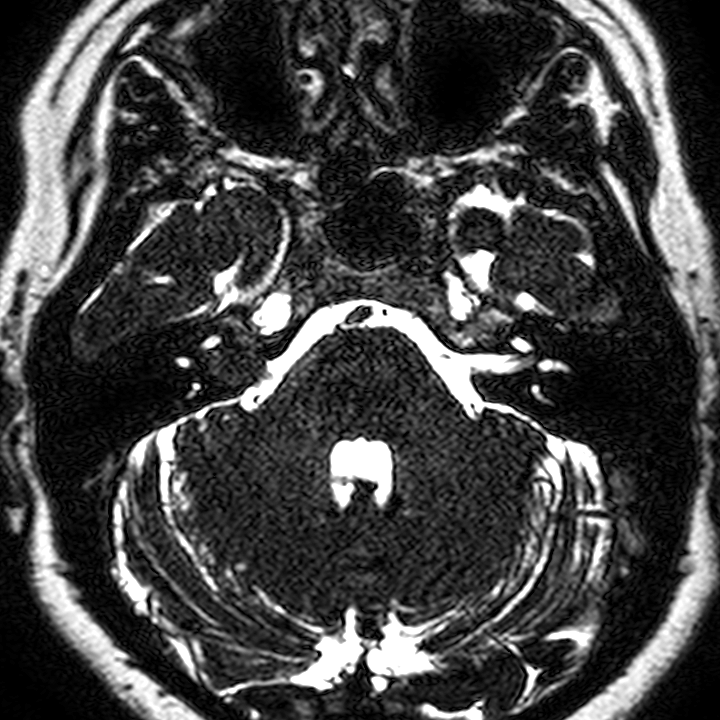
Axial MRI of the internal auditory canals at 1.5 T in a woman, from routine clinical care. The patient's right is on the left of the image.
High-resolution T2-weighted (DRIVE), slice 37 of 67 (counted upward, 0.6 mm apart).
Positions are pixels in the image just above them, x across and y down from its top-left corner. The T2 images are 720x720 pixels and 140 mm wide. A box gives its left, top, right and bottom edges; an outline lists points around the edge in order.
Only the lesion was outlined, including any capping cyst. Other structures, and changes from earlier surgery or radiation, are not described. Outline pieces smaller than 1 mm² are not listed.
On the patient's right side there is an acoustic neuroma (vestibular schwannoma): box [209, 346, 262, 390]. Longest in-plane diameter 11 mm, perpendicular width 8.3 mm. Compared with the bright fluid it appears gray.
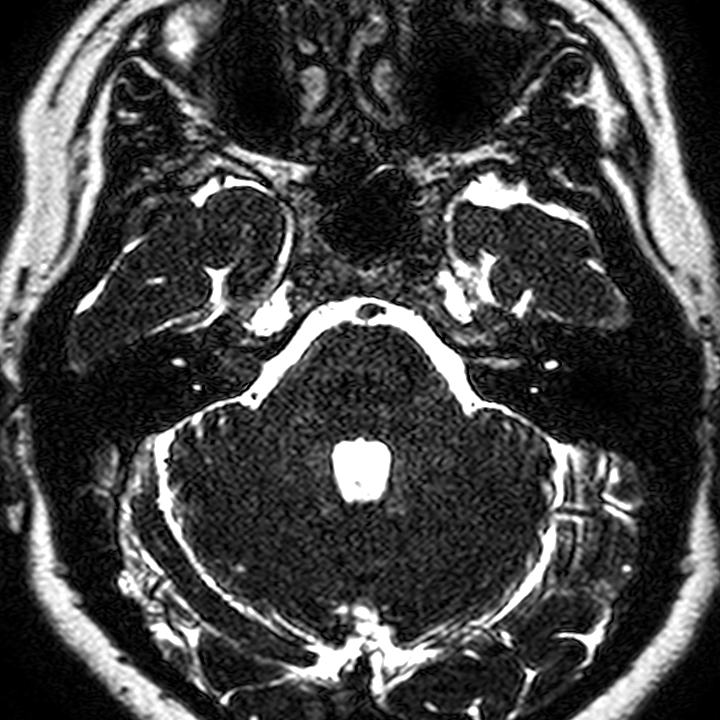
1.2 mm higher: slice 39/67.
The tumor on this image: box [212, 352, 260, 388]. Longest in-plane diameter 9.8 mm, perpendicular width 6.7 mm. Compared with the bright fluid it appears gray.
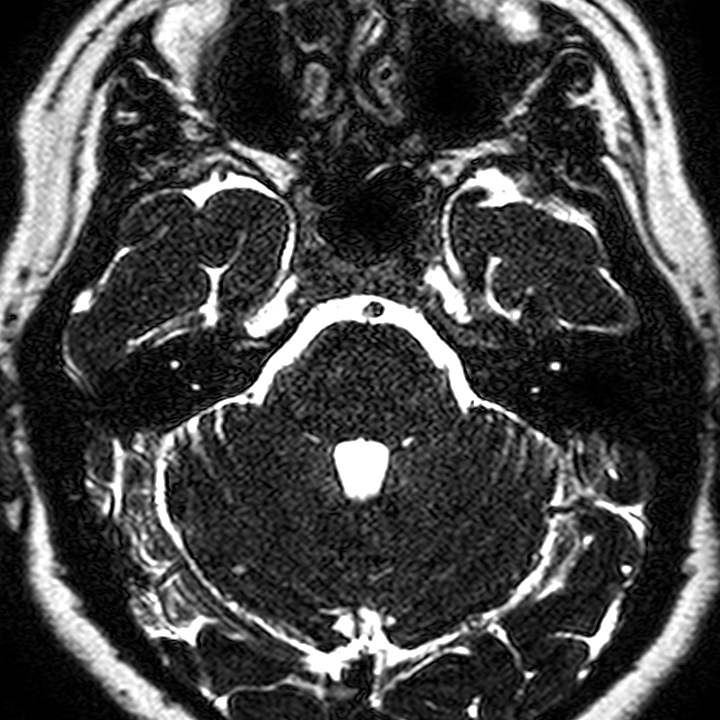
1.2 mm higher: slice 41/67.
The tumor on this image: box [221, 352, 259, 373]. Longest in-plane diameter 8.1 mm, perpendicular width 3.2 mm. This is the highest slice with a tumor outline.
These levels pass through the upper part of a right acoustic neuroma (vestibular schwannoma) that spans 7.8 mm from bottom to top.